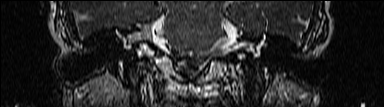
63-year-old woman. Coronal views rebuilt from the axial 3D planning MRI (1.5 T), patient's right on the left.
Coronal view, T2-weighted 3D turbo spin-echo.
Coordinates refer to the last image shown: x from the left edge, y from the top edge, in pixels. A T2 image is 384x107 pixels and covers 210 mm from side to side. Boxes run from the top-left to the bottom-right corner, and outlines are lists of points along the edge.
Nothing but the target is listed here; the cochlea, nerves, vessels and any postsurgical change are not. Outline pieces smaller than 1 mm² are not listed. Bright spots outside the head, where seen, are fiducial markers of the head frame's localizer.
There is a right-sided vestibular schwannoma, box left=128, top=25, right=152, bottom=44. It measures 13 mm from side to side and 10 mm from top to bottom in this plane. Compared with the bright fluid it appears gray.
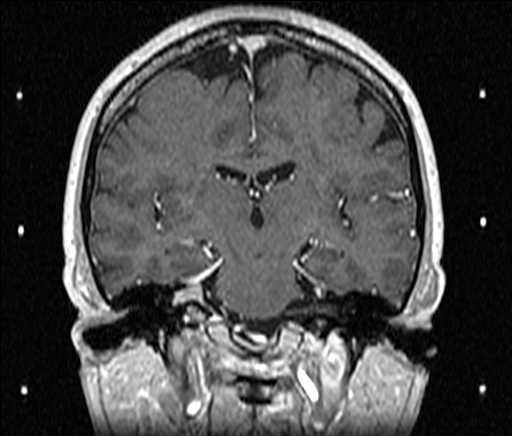
The same plane, T1-weighted with contrast.
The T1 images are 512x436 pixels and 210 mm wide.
Tumor: box left=171, top=281, right=203, bottom=306. It measures 13 mm from side to side and 10 mm from top to bottom in this plane. The lesion enhances.
Overall extent on T1: 16 mm transverse, 10 mm anteroposterior, 10 mm craniocaudal. Volume 0.49 cm³.